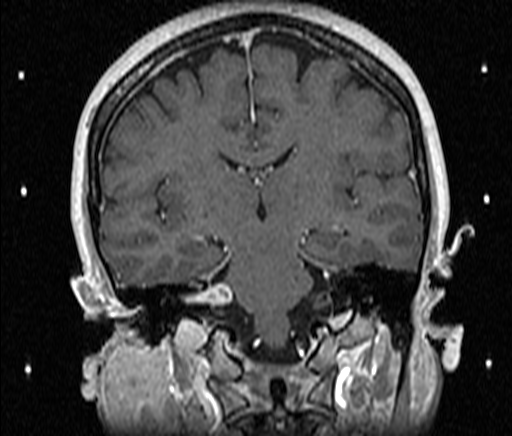
Coronal reformats of a 1.5 T MRI of the head in a 58-year-old female patient, acquired in the axial plane for Gamma Knife radiosurgery planning. The head is up and the patient's right is on the left of the image.
Coronal view, contrast-enhanced T1-weighted.
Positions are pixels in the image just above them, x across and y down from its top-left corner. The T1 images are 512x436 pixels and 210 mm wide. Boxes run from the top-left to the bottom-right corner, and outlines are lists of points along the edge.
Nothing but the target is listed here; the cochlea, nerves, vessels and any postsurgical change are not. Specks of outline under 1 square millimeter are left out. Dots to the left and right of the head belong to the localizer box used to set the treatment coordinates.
There is a right-sided vestibular schwannoma (acoustic neuroma), box left=181, top=284, right=232, bottom=306. Transverse 21 mm, craniocaudal 9 mm in this plane. It enhances and is brighter than brain.
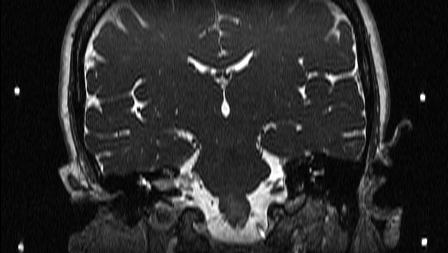
The same plane, thin-slice T2-weighted CISS.
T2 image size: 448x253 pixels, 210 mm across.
The tumor on this image: box left=155, top=172, right=200, bottom=191. Transverse 21 mm, craniocaudal 8.9 mm in this plane.
Overall extent on T1: 21 mm transverse, 9.9 mm anteroposterior, 9 mm craniocaudal. Volume 0.71 cm³.